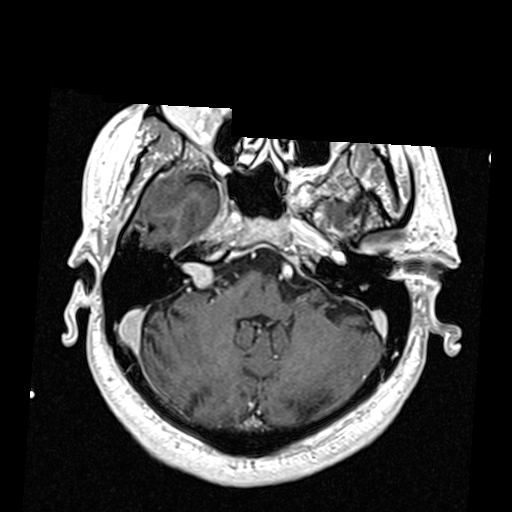
Axial 1.5 T MRI through the temporal bones and posterior fossa of a man; standard radiological display.
Post-gadolinium T1-weighted, slice 33 of 120 (counted upward, 1.5 mm apart).
Findings:
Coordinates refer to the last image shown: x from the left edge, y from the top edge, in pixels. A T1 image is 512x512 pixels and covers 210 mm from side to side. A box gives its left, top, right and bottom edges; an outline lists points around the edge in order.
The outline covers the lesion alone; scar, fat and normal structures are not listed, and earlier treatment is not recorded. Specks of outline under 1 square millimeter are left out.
Vestibular schwannoma on the right, outline (x=182, y=264), (x=182, y=271), (x=192, y=277), (x=192, y=280), (x=197, y=288), (x=208, y=289), (x=211, y=286), (x=213, y=281), (x=213, y=269), (x=211, y=267), (x=196, y=262), (x=186, y=262), (x=185, y=264). On this slice it is 15 mm along its longest axis and 10 mm across. Enhancement is strong and mostly uniform.
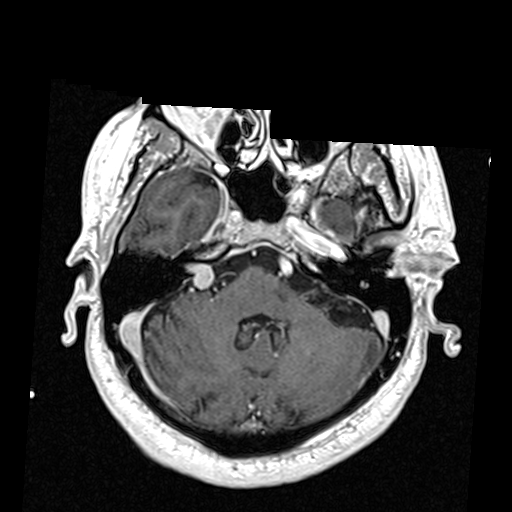
Slice 34 of 120.
Tumor: outline (x=185, y=265), (x=186, y=271), (x=188, y=273), (x=195, y=275), (x=195, y=278), (x=193, y=279), (x=193, y=284), (x=198, y=290), (x=208, y=289), (x=209, y=286), (x=213, y=283), (x=214, y=270), (x=211, y=265), (x=204, y=263). On this slice it is 14 mm along its longest axis and 11 mm across. Enhancement is strong and mostly uniform.
Summary:
These levels pass through the middle part of the tumor, which is 9 mm tall in all.